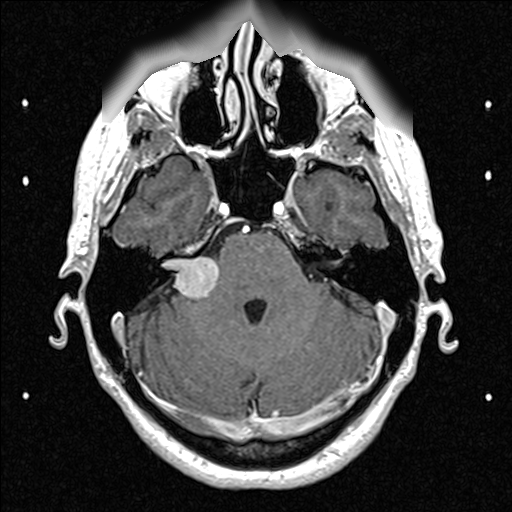
MRI through the posterior fossa, axial plane, 1.5 T. 51-year-old woman; planning study for stereotactic radiosurgery. Anterior is up and the patient's left is on the viewer's right.
Contrast-enhanced T1-weighted image, slice 48/160 from the bottom; slice spacing 1 mm.
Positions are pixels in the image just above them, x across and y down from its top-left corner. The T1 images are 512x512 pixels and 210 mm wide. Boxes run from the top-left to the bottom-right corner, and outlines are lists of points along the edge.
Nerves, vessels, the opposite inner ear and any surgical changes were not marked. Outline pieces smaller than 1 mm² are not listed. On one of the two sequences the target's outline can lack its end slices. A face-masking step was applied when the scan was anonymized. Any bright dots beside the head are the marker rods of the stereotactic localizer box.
There is a right-sided vestibular schwannoma, outline (218 279), (214 288), (209 294), (198 299), (189 298), (182 294), (178 289), (176 280), (179 270), (169 269), (162 266), (167 261), (194 259), (199 257), (209 258), (219 267). Longest in-plane diameter 24 mm, perpendicular width 18 mm. It enhances strongly and fairly evenly.
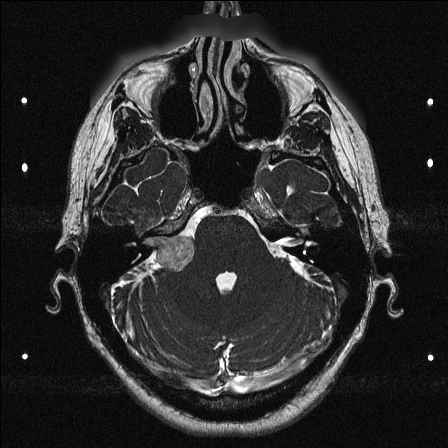
The matching high-resolution T2-weighted (CISS) slice (39 of 80).
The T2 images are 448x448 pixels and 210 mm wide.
The tumor on this image: outline (194 252), (191 262), (185 267), (176 272), (170 271), (162 267), (157 262), (158 247), (148 245), (144 242), (153 237), (184 236), (192 241). Longest in-plane diameter 24 mm, perpendicular width 17 mm. It is darker than the cerebrospinal fluid.
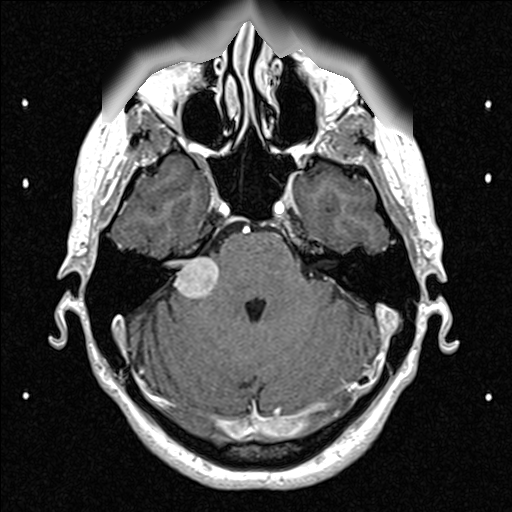
Contrast-enhanced T1-weighted, one slice higher (49/160).
The tumor on this image: outline (165 264), (198 257), (211 259), (218 267), (219 277), (215 288), (207 296), (190 298), (182 294), (177 289), (176 279), (181 269), (179 267), (168 267). Longest in-plane diameter 23 mm, perpendicular width 18 mm.
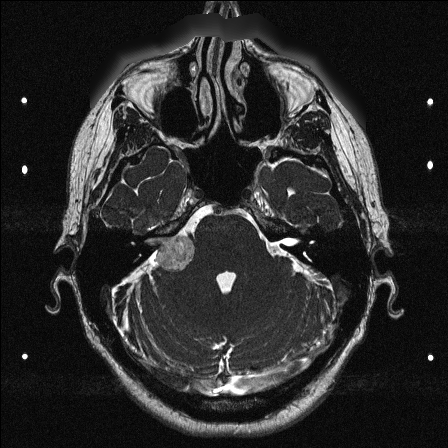
The matching high-resolution T2-weighted (CISS) slice (40 of 80).
The tumor on this image: outline (194 252), (190 262), (184 268), (179 271), (169 271), (162 267), (158 263), (157 255), (161 247), (159 245), (151 245), (146 242), (153 238), (184 236), (188 237), (193 242). Longest in-plane diameter 23 mm, perpendicular width 18 mm.
These levels pass through the middle part of the tumor, which is 19 mm tall in all.